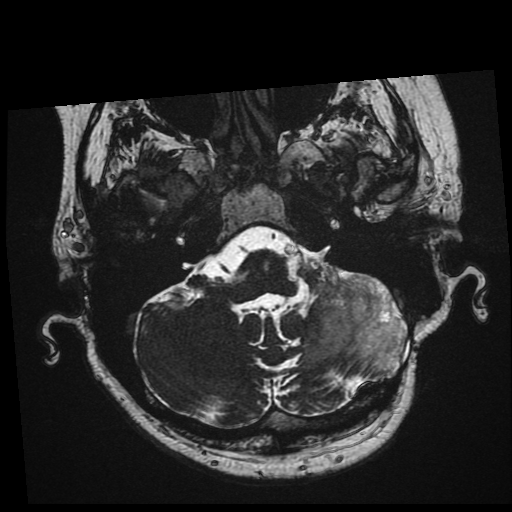
Routine clinical MRI of the inner ear region (axial, 1.5 T), woman; right side of the patient on the left.
Slice 28 of 72, high-resolution T2-weighted (FIESTA) (0.5 mm spacing, numbered from below).
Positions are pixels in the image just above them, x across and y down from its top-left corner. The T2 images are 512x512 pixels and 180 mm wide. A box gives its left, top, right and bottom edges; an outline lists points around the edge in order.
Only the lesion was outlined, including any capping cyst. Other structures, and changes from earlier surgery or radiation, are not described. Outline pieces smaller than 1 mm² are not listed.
Left vestibular schwannoma (acoustic neuroma): box (x1=308 y1=253 x2=323 y2=264). It measures 6.1 x 4.5 mm on this slice (longest diameter and the width at right angles to it). This slice clips the lower edge of the tumor.
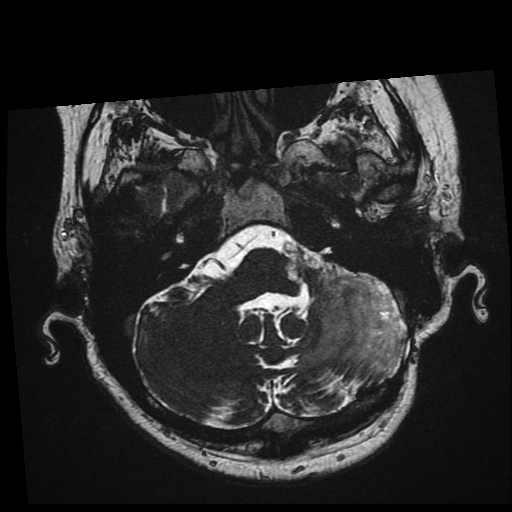
Slice 30 of 72, 1 mm higher.
The tumor on this image: outline (306,252), (305,262), (308,265), (308,267), (310,267), (312,269), (320,269), (323,266), (322,256), (317,252). It measures 7.7 x 6.2 mm on this slice (longest diameter and the width at right angles to it).
These levels pass through the lower part of a left vestibular schwannoma (acoustic neuroma) that spans 18 mm from bottom to top.